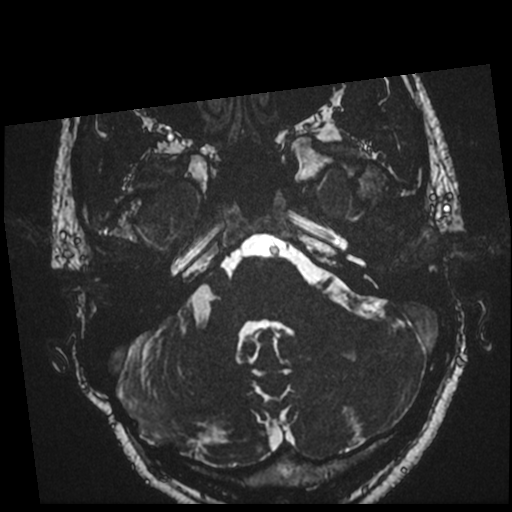
Axial MRI of the internal auditory canals at 1.5 T in a male patient, from routine clinical care. The patient's right is on the left of the image.
FIESTA, slice 38 of 84 (counted upward, 0.4 mm apart).
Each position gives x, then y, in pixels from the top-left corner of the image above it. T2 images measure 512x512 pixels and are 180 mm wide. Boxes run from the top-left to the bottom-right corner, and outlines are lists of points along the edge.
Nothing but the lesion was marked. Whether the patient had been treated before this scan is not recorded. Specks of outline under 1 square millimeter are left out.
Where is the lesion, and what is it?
Right vestibular schwannoma: outline (222 267), (213 269), (205 277), (204 283), (192 293), (190 304), (193 307), (193 317), (198 329), (205 328), (211 303), (213 301), (223 300), (224 294), (228 289), (230 280). Longest in-plane diameter 23 mm, perpendicular width 11 mm.
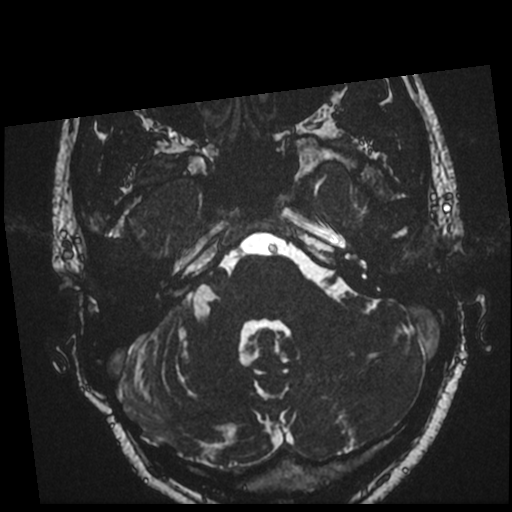
Slice 41 of 84.
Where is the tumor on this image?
The tumor on this image: outline (224 267), (216 267), (201 281), (201 286), (197 288), (192 305), (193 314), (196 316), (198 324), (205 323), (205 319), (209 316), (209 311), (211 310), (209 302), (217 301), (227 291), (229 272). Longest in-plane diameter 22 mm, perpendicular width 10 mm.
These levels pass through the middle part of a right vestibular schwannoma that spans 15 mm from bottom to top.